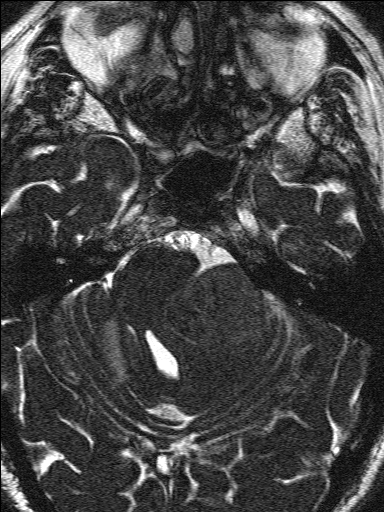
Axial MRI of the internal auditory canals at 1.5 T in a man, from routine clinical care. The patient's right is on the left of the image.
CISS image, slice 25/40 from the bottom; slice spacing 0.9 mm.
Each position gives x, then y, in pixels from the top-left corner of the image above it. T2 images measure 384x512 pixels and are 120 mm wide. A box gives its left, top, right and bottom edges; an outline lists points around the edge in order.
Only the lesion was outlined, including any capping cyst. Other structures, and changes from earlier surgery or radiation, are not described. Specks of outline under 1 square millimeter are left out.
Left vestibular schwannoma: box left=167, top=262, right=267, bottom=348. Longest in-plane diameter 32 mm, perpendicular width 27 mm. It is darker than the cerebrospinal fluid.
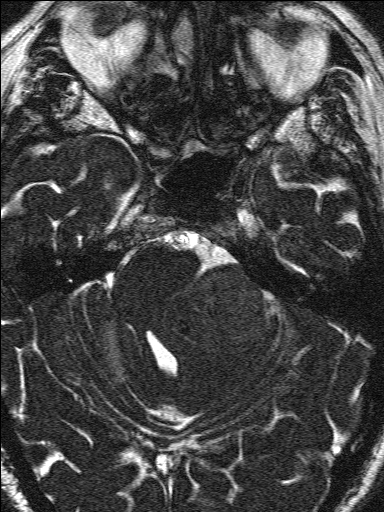
Slice 26 of 40, 0.9 mm higher.
Schwannoma, box left=168, top=265, right=266, bottom=353. Longest in-plane diameter 31 mm, perpendicular width 28 mm.
These levels pass through the middle part of a left vestibular schwannoma that spans 34 mm from bottom to top.